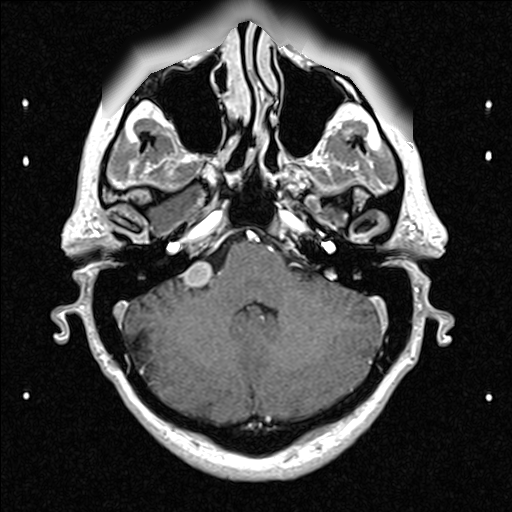
MRI through the posterior fossa, axial plane, 1.5 T. 51-year-old female patient; planning study for stereotactic radiosurgery. Anterior is up and the patient's left is on the viewer's right.
Slice 40 of 160, post-gadolinium T1-weighted (1 mm spacing, numbered from below).
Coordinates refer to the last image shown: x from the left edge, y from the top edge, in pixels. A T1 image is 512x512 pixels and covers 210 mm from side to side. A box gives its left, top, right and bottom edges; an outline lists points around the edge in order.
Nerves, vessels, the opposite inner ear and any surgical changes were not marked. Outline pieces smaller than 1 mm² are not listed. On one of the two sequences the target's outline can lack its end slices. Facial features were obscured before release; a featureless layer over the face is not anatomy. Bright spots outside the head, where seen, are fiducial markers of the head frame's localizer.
Vestibular schwannoma (acoustic neuroma) on the right, outline (185 283), (183 278), (184 273), (195 263), (199 261), (206 262), (211 267), (212 270), (211 277), (208 282), (200 287), (189 287). Longest in-plane diameter 13 mm, perpendicular width 9.5 mm. Enhancement is strong and mostly uniform.
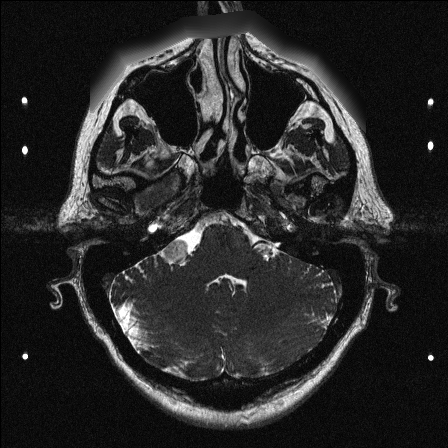
Nearly the same level, heavily T2-weighted 3D CISS, slice 31/80.
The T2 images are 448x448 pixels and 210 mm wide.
Schwannoma, outline (186 244), (185 254), (180 259), (177 260), (169 260), (165 256), (164 253), (165 249), (175 240), (183 240). Longest in-plane diameter 12 mm, perpendicular width 9 mm. Its signal is lower than that of CSF on this sequence.
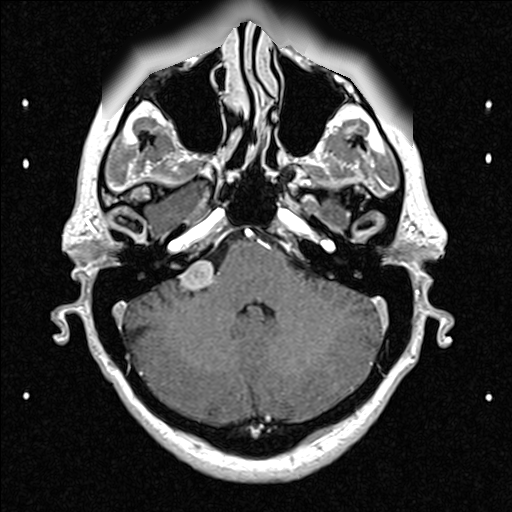
Slice 41 of 160, post-gadolinium T1-weighted.
Schwannoma, 2 parts, outline (211 263), (213 269), (212 281), (207 286), (195 291), (187 289), (183 287), (180 282), (180 279), (182 274), (193 264), (199 261), (207 261); box {"x1": 170, "y1": 263, "x2": 180, "y2": 269}.
Cochlea on the right, box {"x1": 165, "y1": 256, "x2": 170, "y2": 262}.
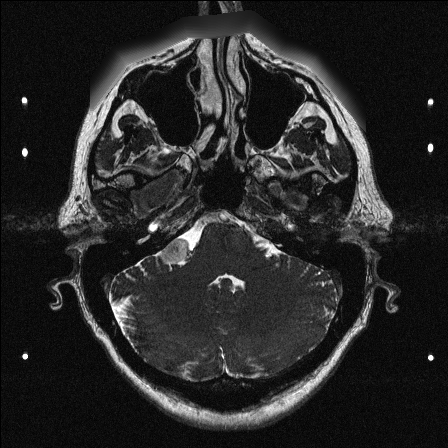
Nearly the same level, heavily T2-weighted 3D CISS, slice 32/80.
Schwannoma, outline (187 241), (189 246), (187 255), (184 259), (175 263), (167 262), (164 260), (161 253), (163 249), (172 241), (177 238), (183 239). Longest in-plane diameter 14 mm, perpendicular width 10 mm. Its signal is lower than that of CSF on this sequence.
Cochlea on the right, box {"x1": 146, "y1": 234, "x2": 151, "y2": 240}.
These levels pass through the lower part of a right vestibular schwannoma (acoustic neuroma) that spans 19 mm from bottom to top.
The shortest distance from the tumor to the cochlea, over all slices, is 1.3 mm.